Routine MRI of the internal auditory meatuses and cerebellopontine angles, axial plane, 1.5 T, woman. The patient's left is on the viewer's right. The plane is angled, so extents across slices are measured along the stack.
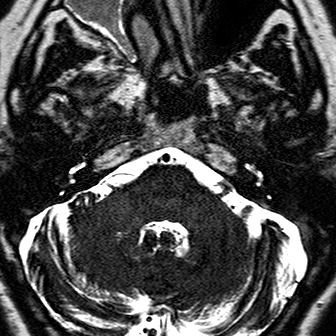
Slice 15 of 40, T2-weighted 3D DRIVE (0.7 mm spacing, numbered from below).
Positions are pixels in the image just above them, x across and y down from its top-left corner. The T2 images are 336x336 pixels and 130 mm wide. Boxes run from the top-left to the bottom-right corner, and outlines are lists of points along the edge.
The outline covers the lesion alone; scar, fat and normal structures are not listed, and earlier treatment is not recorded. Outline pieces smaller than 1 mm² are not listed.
Left acoustic neuroma (vestibular schwannoma): box [219, 180, 232, 193]. It measures 5.7 x 4.1 mm on this slice (longest diameter and the width at right angles to it). This is the lowest slice with a tumor outline.
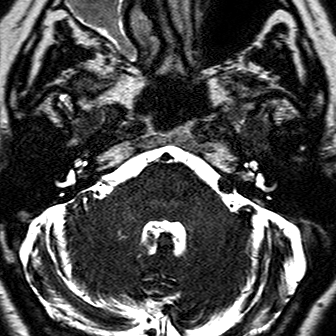
Slice 17 of 40, 1.4 mm higher.
Schwannoma, box [218, 174, 242, 193]. It measures 10 x 7.7 mm on this slice (longest diameter and the width at right angles to it). Its signal is lower than that of CSF on this sequence.
These levels pass through the lower part of a left acoustic neuroma (vestibular schwannoma) that spans 7 mm from bottom to top.